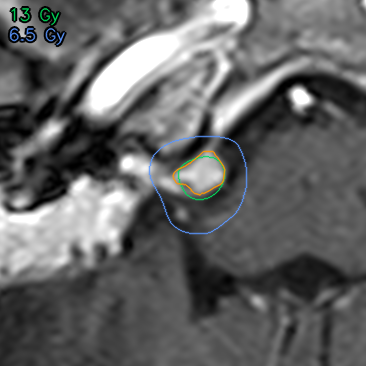
Gamma Knife treatment plan for a 49-year-old female patient, shown on enlarged axial MRI (50 mm across). The patient's right is on the left of the image.
Lower level, contrast-enhanced T1-weighted 3D gradient-echo.
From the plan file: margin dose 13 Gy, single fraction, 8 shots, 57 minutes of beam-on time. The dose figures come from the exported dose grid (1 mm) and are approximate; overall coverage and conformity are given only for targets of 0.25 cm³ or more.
The orange line is the outline of the target, a right vestibular schwannoma. The green line is the prescription isodose, 13 Gy, and the blue line is half of it, 6.5 Gy. On this slice about 90% of the target is inside the prescription isodose.
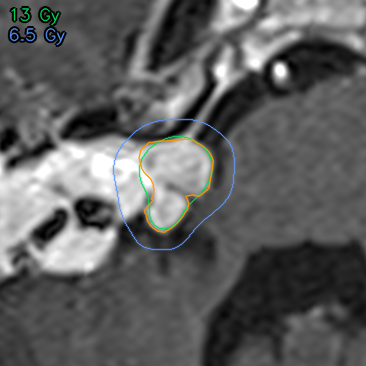
Contrast-enhanced T1-weighted 3D gradient-echo, largest cross-section of the target.
On this slice about 93% of the target is inside the prescription isodose.
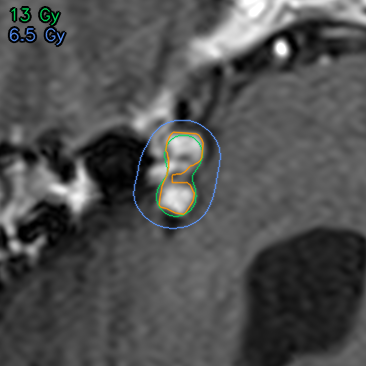
Contrast-enhanced T1-weighted 3D gradient-echo, upper part of the target.
On this slice about 92% of the target is inside the prescription isodose.
The target volume is 0.89 cm³ and the prescription isodose volume is 0.98 cm³. Coverage is about 94% and selectivity about 0.85, for a Paddick conformity index of about 0.80. The gradient index is about 3.0. The maximum dose is about 23 Gy, so the prescription falls on the 58% isodose.